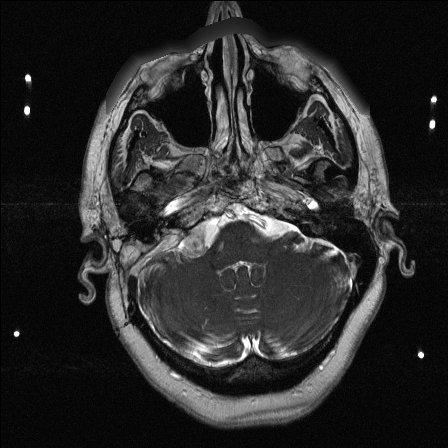
Stereotactic planning MRI (1.5 T), axial, 60-year-old woman. Standard radiological display.
Thin-slice T2-weighted CISS, slice 19 of 80 (counted upward, 1.5 mm apart).
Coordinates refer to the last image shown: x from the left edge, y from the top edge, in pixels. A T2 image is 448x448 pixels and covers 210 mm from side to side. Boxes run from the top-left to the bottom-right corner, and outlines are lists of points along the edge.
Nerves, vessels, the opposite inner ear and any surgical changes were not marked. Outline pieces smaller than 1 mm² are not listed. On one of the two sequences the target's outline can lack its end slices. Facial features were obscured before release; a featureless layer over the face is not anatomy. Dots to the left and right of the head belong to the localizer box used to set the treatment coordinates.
There is a right-sided acoustic neuroma (vestibular schwannoma), box [181, 224, 206, 257]. Longest in-plane diameter 16 mm, perpendicular width 11 mm. Compared with the bright fluid it appears gray.
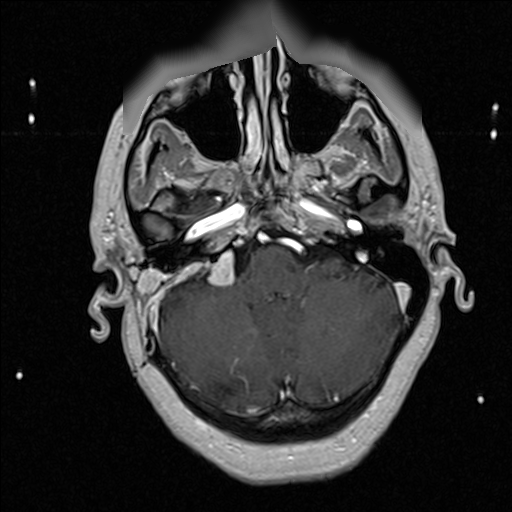
Nearly the same level, T1-weighted with contrast, slice 30/120.
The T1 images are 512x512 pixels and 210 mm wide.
Tumor: box [208, 250, 234, 286]. Longest in-plane diameter 16 mm, perpendicular width 11 mm. Enhancement is strong and mostly uniform.
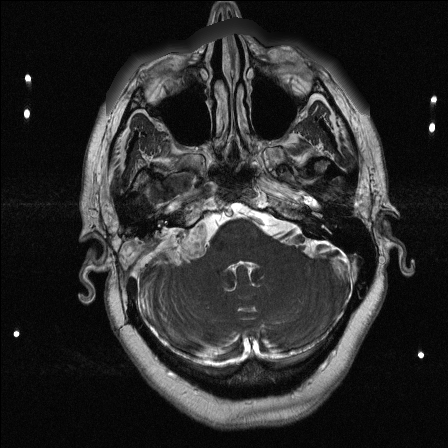
Thin-slice T2-weighted CISS, one slice higher (20/80).
Tumor: box [180, 221, 207, 259]. Longest in-plane diameter 18 mm, perpendicular width 12 mm.
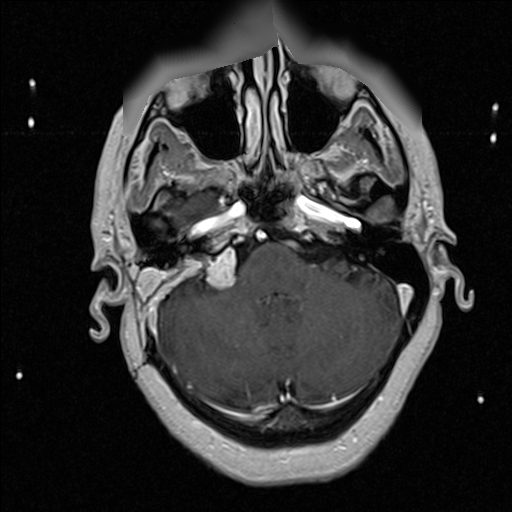
Nearly the same level, T1-weighted with contrast, slice 31/120.
Tumor: box [206, 247, 236, 289]. Longest in-plane diameter 18 mm, perpendicular width 12 mm. It enhances strongly and fairly evenly.
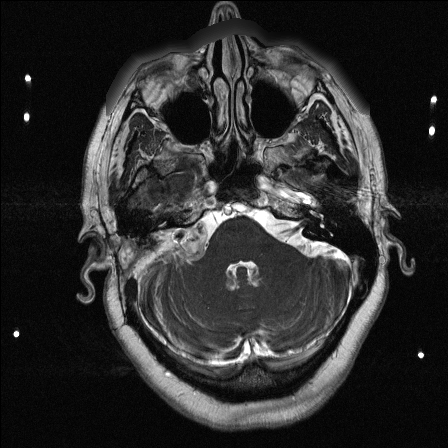
Thin-slice T2-weighted CISS, one slice higher (21/80).
Tumor: box [179, 221, 208, 261]. Longest in-plane diameter 19 mm, perpendicular width 12 mm.
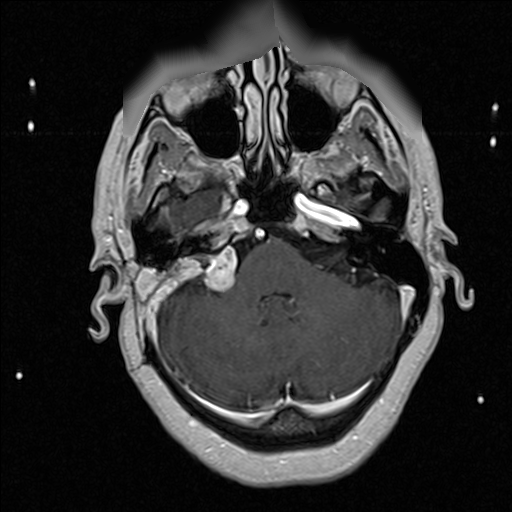
Nearly the same level, T1-weighted with contrast, slice 32/120.
Tumor: box [205, 245, 237, 292]. Longest in-plane diameter 19 mm, perpendicular width 13 mm. The lesion enhances.
These levels pass through the lower part of a right acoustic neuroma (vestibular schwannoma) that spans 20 mm from bottom to top.